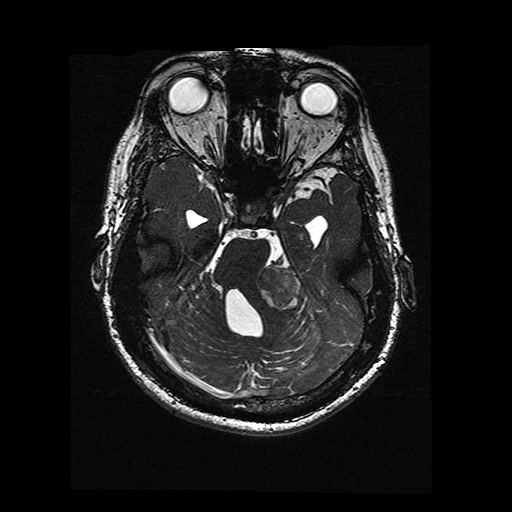
Routine MRI of the internal auditory meatuses and cerebellopontine angles, axial plane, 1.5 T, man. The patient's left is on the viewer's right.
Slice 91 of 144, heavily T2-weighted 3D FIESTA (0.4 mm spacing, numbered from below).
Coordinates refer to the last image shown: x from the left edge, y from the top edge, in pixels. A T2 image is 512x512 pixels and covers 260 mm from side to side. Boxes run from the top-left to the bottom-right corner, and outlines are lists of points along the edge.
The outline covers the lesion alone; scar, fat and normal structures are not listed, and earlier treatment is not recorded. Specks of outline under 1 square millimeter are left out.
There is a left-sided vestibular schwannoma, outline (262,267), (256,276), (256,288), (262,298), (265,299), (265,302), (279,312), (292,310), (296,307), (301,289), (301,283), (298,281), (297,275), (291,270), (285,270), (276,266). It measures 27 x 21 mm on this slice (longest diameter and the width at right angles to it). It is darker than the cerebrospinal fluid.
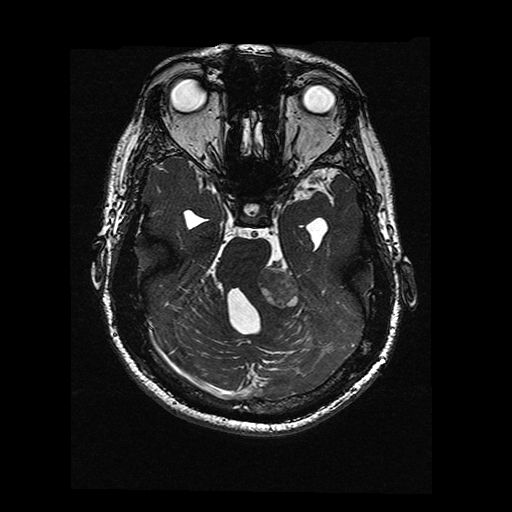
Slice 94 of 144.
The tumor on this image: outline (264,266), (258,274), (257,286), (266,303), (269,303), (269,305), (277,309), (288,310), (298,303), (300,288), (294,275), (280,268). It measures 26 x 20 mm on this slice (longest diameter and the width at right angles to it). Its signal is lower than that of CSF on this sequence.
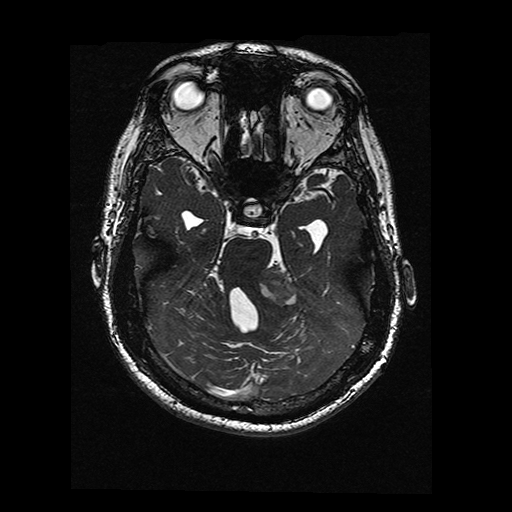
Slice 97 of 144.
The tumor on this image: outline (265,267), (261,271), (258,280), (258,287), (261,295), (277,307), (285,309), (293,307), (297,300), (297,288), (292,283), (291,279), (282,274), (280,268). It measures 25 x 17 mm on this slice (longest diameter and the width at right angles to it).
These levels pass through the upper part of a left vestibular schwannoma that spans 32 mm from bottom to top.